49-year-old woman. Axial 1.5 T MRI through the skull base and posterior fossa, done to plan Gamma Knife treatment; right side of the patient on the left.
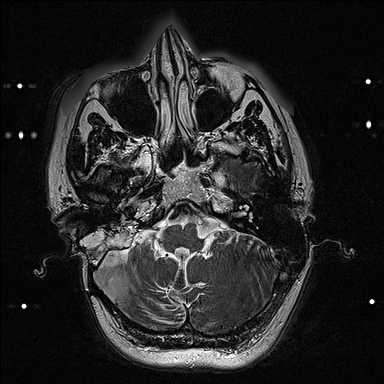
High-resolution T2-weighted image, slice 14/40 from the bottom; slice spacing 1.5 mm.
FINDINGS:
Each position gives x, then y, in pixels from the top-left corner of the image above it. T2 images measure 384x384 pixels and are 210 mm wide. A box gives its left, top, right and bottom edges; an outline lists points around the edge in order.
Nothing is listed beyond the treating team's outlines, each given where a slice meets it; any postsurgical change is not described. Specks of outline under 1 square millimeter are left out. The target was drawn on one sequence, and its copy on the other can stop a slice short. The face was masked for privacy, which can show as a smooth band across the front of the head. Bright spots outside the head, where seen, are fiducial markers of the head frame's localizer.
On the patient's right side there is a vestibular schwannoma (acoustic neuroma): box {"x1": 154, "y1": 224, "x2": 160, "y2": 231}. It measures 4 x 3.5 mm on this slice (longest diameter and the width at right angles to it).
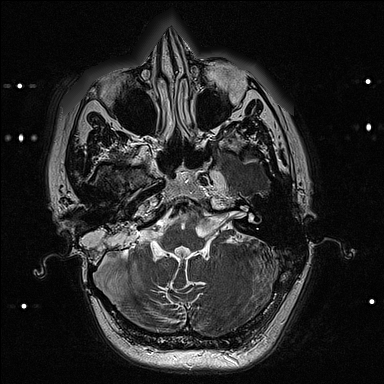
High-resolution T2-weighted, one slice higher (15/40).
The tumor on this image: box {"x1": 152, "y1": 223, "x2": 161, "y2": 231}. It measures 4.9 x 4.7 mm on this slice (longest diameter and the width at right angles to it).
Summary:
These levels pass through the lower part of the tumor, which is 18 mm tall in all.